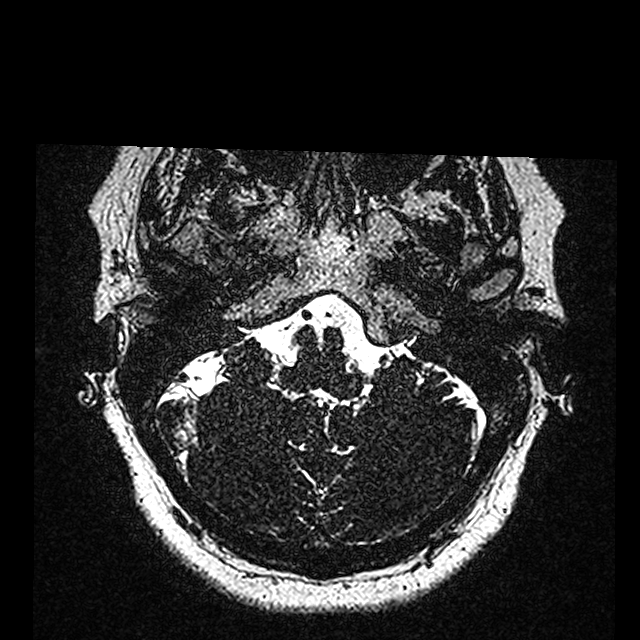
Axial 1.5 T MRI through the temporal bones and posterior fossa of a female patient; standard radiological display.
Heavily T2-weighted image, slice 27/72 from the bottom; slice spacing 0.6 mm.
Findings:
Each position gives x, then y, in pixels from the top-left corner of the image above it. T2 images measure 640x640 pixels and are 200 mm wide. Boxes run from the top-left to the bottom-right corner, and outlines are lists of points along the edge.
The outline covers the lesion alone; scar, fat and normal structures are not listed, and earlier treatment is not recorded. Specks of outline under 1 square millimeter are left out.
There is a left-sided vestibular schwannoma, box x1=381, y1=356, x2=388, y2=364. Longest in-plane diameter 3.1 mm, perpendicular width 2.4 mm. This is the lowest slice with a tumor outline.
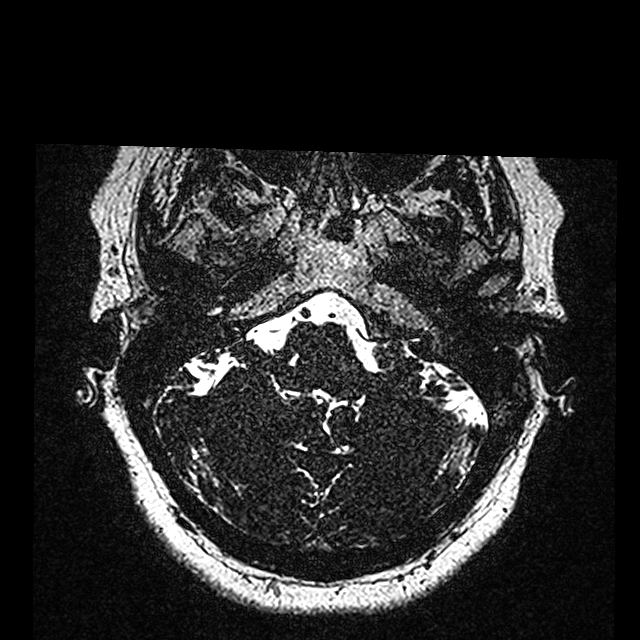
Slice 29 of 72.
Schwannoma, outline (x=398, y=340), (x=392, y=340), (x=389, y=342), (x=379, y=343), (x=373, y=349), (x=373, y=354), (x=376, y=358), (x=376, y=363), (x=379, y=367), (x=386, y=368), (x=389, y=366), (x=397, y=366), (x=404, y=360), (x=404, y=349), (x=402, y=344). Longest in-plane diameter 10 mm, perpendicular width 9.8 mm. It is darker than the cerebrospinal fluid.
Impression:
These levels pass through the lower part of the tumor, which is 19 mm tall in all.